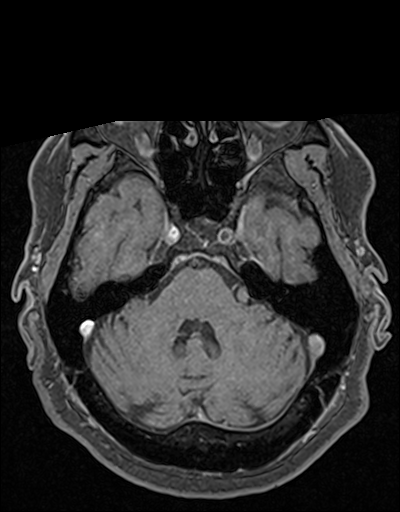
Routine clinical MRI of the inner ear region (axial, 1.5 T), man; right side of the patient on the left.
Contrast-enhanced T1-weighted, slice 24 of 36 (counted upward, 0.9 mm apart).
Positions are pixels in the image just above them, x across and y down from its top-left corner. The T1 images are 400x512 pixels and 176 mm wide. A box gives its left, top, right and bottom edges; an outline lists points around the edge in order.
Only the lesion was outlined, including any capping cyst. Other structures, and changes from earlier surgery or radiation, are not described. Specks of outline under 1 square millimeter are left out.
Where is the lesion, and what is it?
There is a left-sided vestibular schwannoma, box left=235, top=285, right=250, bottom=305. Longest in-plane diameter 9.2 mm, perpendicular width 6.9 mm.
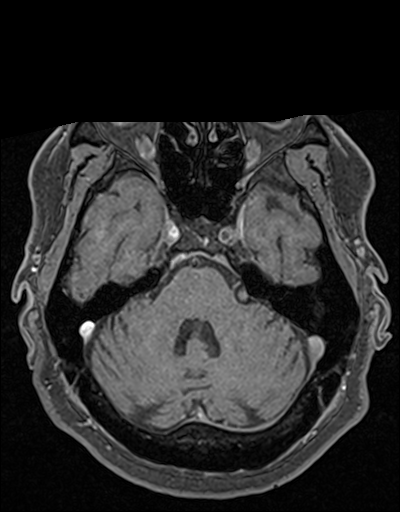
Slice 25 of 36.
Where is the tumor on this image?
Schwannoma, box left=236, top=287, right=249, bottom=303. Longest in-plane diameter 7.8 mm, perpendicular width 6.4 mm.
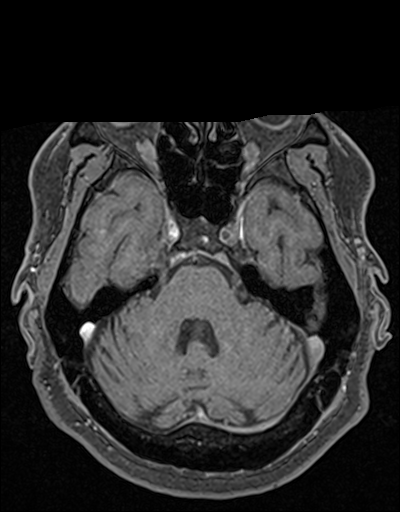
Slice 26 of 36.
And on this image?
Schwannoma, box left=240, top=291, right=248, bottom=299. Longest in-plane diameter 4.9 mm, perpendicular width 4.3 mm. The tumor's outline ends on this slice.
These levels pass through the upper part of the tumor, which is 11 mm tall in all.